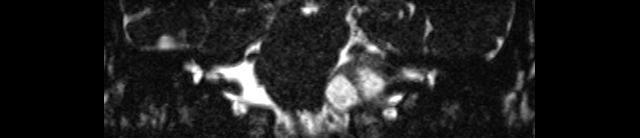
Coronal 1.5 T MRI through the temporal bones and posterior fossa of a man; standard radiological display. The slices were reformatted from a 3D acquisition.
High-resolution T2-weighted (SPACE), slice 26 of 100 (counted from the front, 0.4 mm apart).
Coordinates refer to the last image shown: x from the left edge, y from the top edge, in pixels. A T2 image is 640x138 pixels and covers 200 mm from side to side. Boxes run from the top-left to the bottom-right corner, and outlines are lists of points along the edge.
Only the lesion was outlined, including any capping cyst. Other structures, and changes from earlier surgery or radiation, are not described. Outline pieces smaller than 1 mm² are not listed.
Vestibular schwannoma on the left, box {"left": 322, "top": 52, "right": 402, "bottom": 117}. On this slice it is 26 mm along its longest axis and 18 mm across.
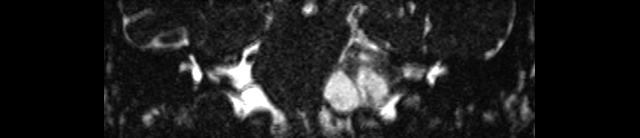
Slice 29 of 100.
The tumor on this image: box {"left": 320, "top": 47, "right": 404, "bottom": 121}. On this slice it is 27 mm along its longest axis and 22 mm across.
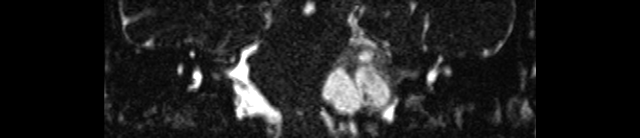
Slice 32 of 100.
The tumor on this image: box {"left": 319, "top": 45, "right": 404, "bottom": 123}. On this slice it is 28 mm along its longest axis and 24 mm across.
These levels pass through the front part of a left vestibular schwannoma that spans 34 mm from front to back.